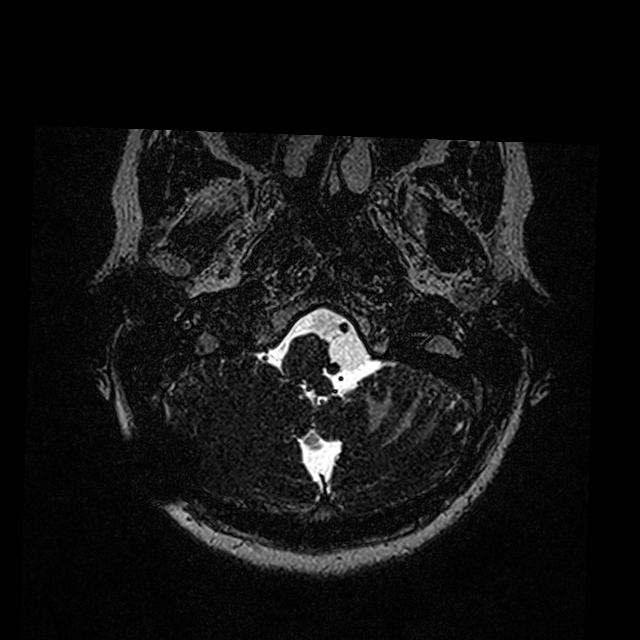
Routine clinical MRI of the inner ear region (axial, 1.5 T), woman; right side of the patient on the left.
Heavily T2-weighted image, slice 29/104 from the bottom; slice spacing 0.6 mm.
Findings:
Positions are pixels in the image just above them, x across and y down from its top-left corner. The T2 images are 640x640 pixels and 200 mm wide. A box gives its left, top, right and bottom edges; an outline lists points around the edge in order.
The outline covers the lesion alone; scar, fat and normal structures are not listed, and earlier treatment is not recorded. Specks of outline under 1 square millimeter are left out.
Left acoustic neuroma (vestibular schwannoma): box left=328, top=335, right=368, bottom=372. Longest in-plane diameter 13 mm, perpendicular width 11 mm.
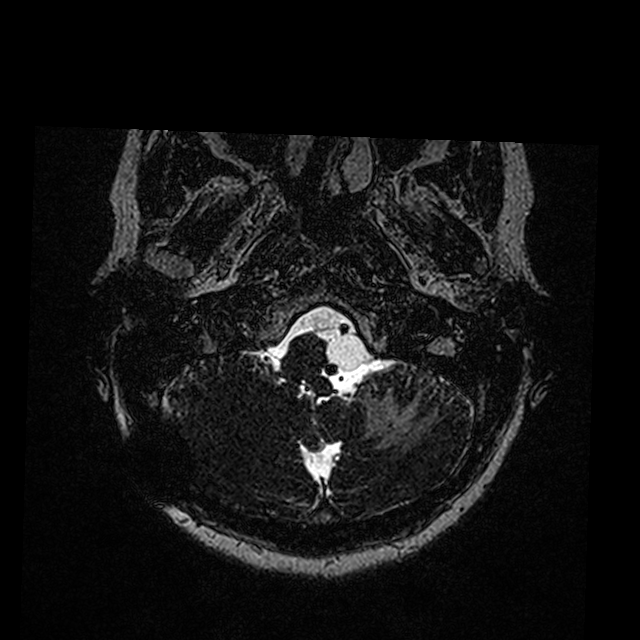
Slice 31 of 104.
The tumor on this image: box left=325, top=334, right=373, bottom=373. Longest in-plane diameter 15 mm, perpendicular width 13 mm.
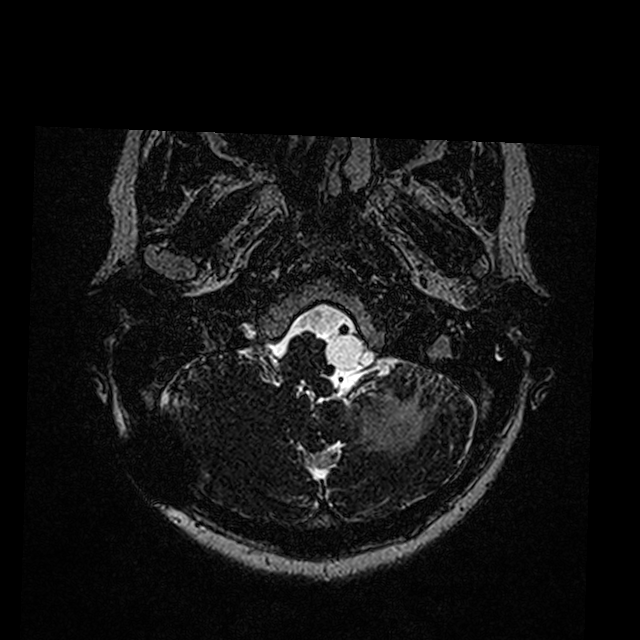
Slice 33 of 104.
The tumor on this image: box left=326, top=334, right=373, bottom=369. Longest in-plane diameter 16 mm, perpendicular width 12 mm.
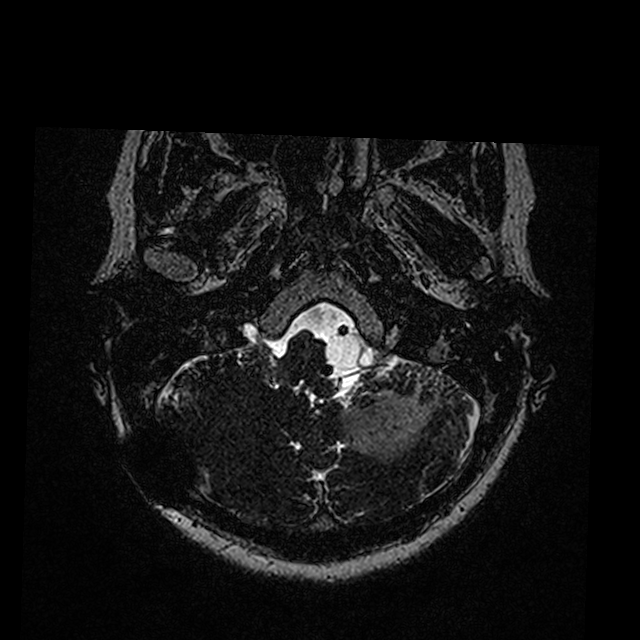
Slice 35 of 104.
The tumor on this image: box left=326, top=333, right=392, bottom=373. Longest in-plane diameter 21 mm, perpendicular width 12 mm.
Impression:
These levels pass through the lower part of the tumor, which is 44 mm tall in all.